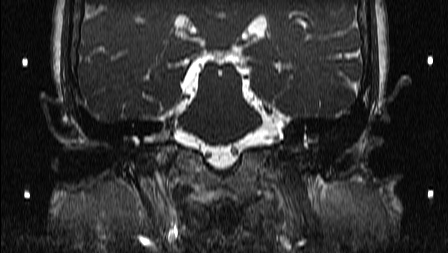
Stereotactic planning MRI (1.5 T), 59-year-old woman, reformatted in the coronal plane from axial slices. Superior is up; the patient's left is on the viewer's right.
Coronal view, heavily T2-weighted 3D CISS.
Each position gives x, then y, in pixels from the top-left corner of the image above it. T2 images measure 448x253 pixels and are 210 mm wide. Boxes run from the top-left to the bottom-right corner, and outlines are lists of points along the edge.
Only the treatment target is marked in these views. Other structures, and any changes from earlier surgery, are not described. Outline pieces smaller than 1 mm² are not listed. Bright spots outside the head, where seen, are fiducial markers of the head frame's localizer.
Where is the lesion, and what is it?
On the patient's right side there is a vestibular schwannoma: box x1=152, y1=115, x2=177, y2=140. Transverse 12 mm, craniocaudal 12 mm in this plane. It is darker than the cerebrospinal fluid.
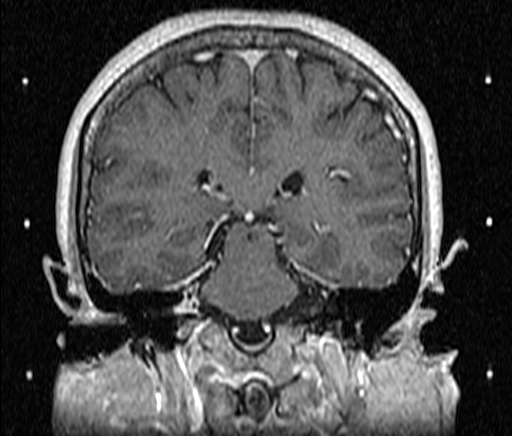
T1-weighted with contrast, same coronal plane.
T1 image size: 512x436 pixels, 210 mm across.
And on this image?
Tumor: box x1=172, y1=284, x2=200, y2=313. Transverse 11 mm, craniocaudal 12 mm in this plane. Enhancement is heterogeneous, with some poorly enhancing parts.
Overall extent on T1: 14 mm transverse, 11 mm anteroposterior, 12 mm craniocaudal. Volume 0.47 cm³.